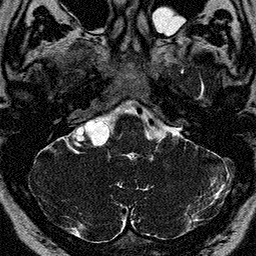
Routine clinical MRI of the inner ear region (axial, 1 T), male patient; right side of the patient on the left.
Slice 10 of 40, thin-slice T2-weighted (0.8 mm spacing, numbered from below).
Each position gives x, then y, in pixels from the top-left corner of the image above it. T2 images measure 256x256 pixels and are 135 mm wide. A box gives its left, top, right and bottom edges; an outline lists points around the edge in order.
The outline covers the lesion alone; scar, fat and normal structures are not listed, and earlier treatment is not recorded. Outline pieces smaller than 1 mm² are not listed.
Right vestibular schwannoma: box {"left": 70, "top": 120, "right": 110, "bottom": 149}. Longest in-plane diameter 22 mm, perpendicular width 16 mm.
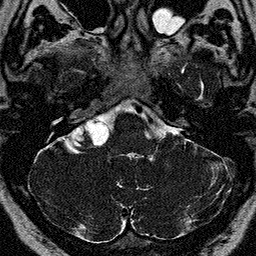
Slice 11 of 40.
Schwannoma, box {"left": 65, "top": 120, "right": 111, "bottom": 150}. Longest in-plane diameter 24 mm, perpendicular width 15 mm.
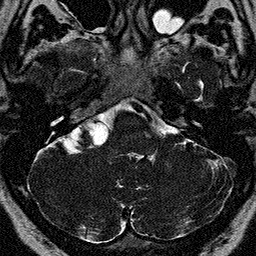
Slice 12 of 40.
Schwannoma, box {"left": 61, "top": 120, "right": 110, "bottom": 155}. Longest in-plane diameter 27 mm, perpendicular width 17 mm.
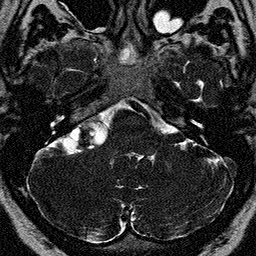
Slice 13 of 40.
Schwannoma, box {"left": 60, "top": 116, "right": 110, "bottom": 155}. Longest in-plane diameter 27 mm, perpendicular width 16 mm.
These levels pass through the lower part of the tumor, which is 28 mm tall in all.